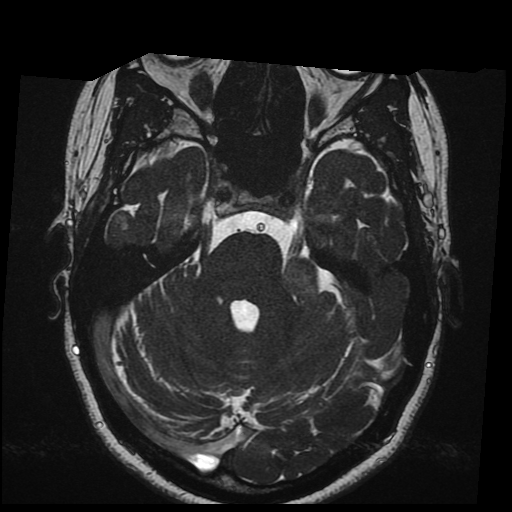
Routine MRI of the internal auditory meatuses and cerebellopontine angles, axial plane, 1.5 T, female patient. The patient's left is on the viewer's right.
Heavily T2-weighted 3D FIESTA image, slice 51/68 from the bottom; slice spacing 0.5 mm.
Findings:
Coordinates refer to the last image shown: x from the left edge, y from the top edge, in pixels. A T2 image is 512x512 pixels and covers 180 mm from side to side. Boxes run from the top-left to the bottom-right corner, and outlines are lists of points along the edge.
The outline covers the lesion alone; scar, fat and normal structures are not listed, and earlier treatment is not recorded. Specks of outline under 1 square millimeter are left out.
On the patient's left side there is an acoustic neuroma (vestibular schwannoma): outline [292,258], [289,260], [285,270], [285,287], [294,302], [308,302], [317,294], [317,271], [310,261], [304,258]. On this slice it is 16 mm along its longest axis and 12 mm across. Compared with the bright fluid it appears gray.
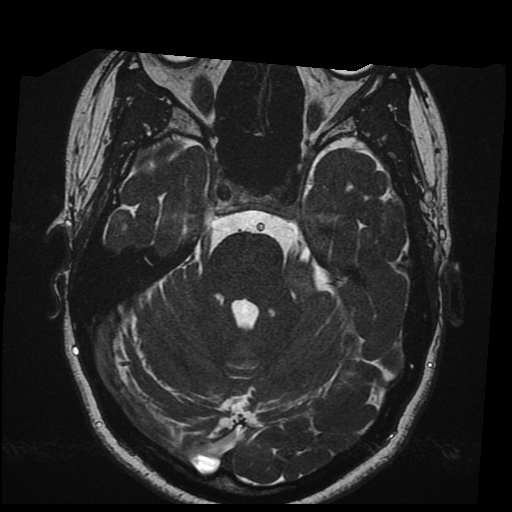
Slice 53 of 68.
Tumor: outline [293,260], [286,266], [285,280], [292,298], [296,302], [303,302], [313,297], [315,294], [314,272], [311,266], [308,266], [301,260]. On this slice it is 15 mm along its longest axis and 10 mm across. Compared with the bright fluid it appears gray.
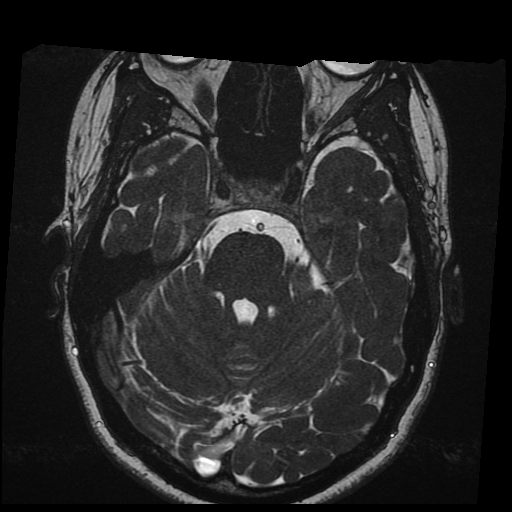
Slice 55 of 68.
Tumor: outline [309,267], [298,267], [297,269], [294,270], [292,286], [293,286], [293,291], [295,293], [300,293], [300,292], [305,291], [306,289], [309,288], [310,283], [312,281]. On this slice it is 10 mm along its longest axis and 7.6 mm across. It is darker than the cerebrospinal fluid.
IMPRESSION:
These levels pass through the upper part of the tumor, which is 20 mm tall in all.